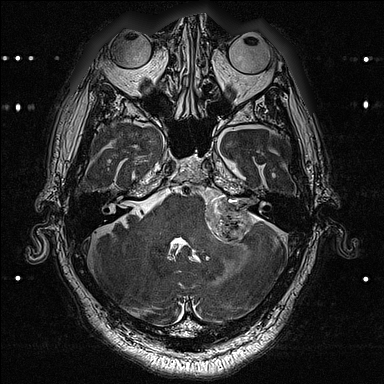
Stereotactic planning MRI (1.5 T), axial, 84-year-old man. Standard radiological display.
Slice 21 of 40, thin-slice T2-weighted TSE (1.5 mm spacing, numbered from below).
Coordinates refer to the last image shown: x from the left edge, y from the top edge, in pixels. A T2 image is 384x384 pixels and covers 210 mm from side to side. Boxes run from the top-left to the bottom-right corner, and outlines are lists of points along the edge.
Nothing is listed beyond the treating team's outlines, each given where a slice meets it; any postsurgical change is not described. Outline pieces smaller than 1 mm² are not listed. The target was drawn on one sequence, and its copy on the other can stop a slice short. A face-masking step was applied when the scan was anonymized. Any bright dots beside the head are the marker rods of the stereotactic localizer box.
There is a left-sided vestibular schwannoma (acoustic neuroma), box (x1=204 y1=196 x2=254 y2=244). It measures 28 x 28 mm on this slice (longest diameter and the width at right angles to it).
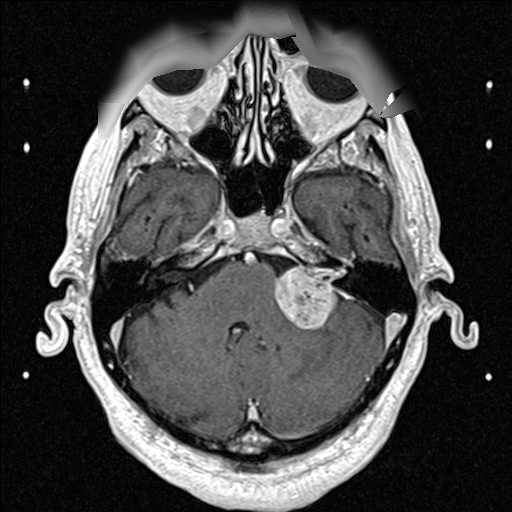
The matching contrast-enhanced T1-weighted slice (35 of 120).
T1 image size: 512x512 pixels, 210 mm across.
The tumor on this image: box (x1=274 y1=266 x2=343 y2=330). It measures 30 x 27 mm on this slice (longest diameter and the width at right angles to it). The lesion enhances.
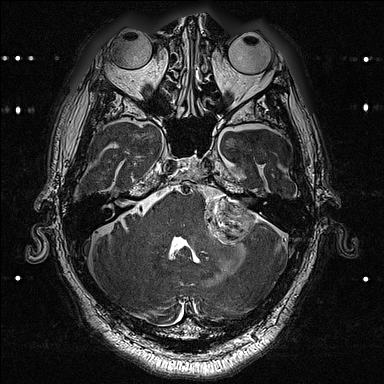
Thin-slice T2-weighted TSE, one slice higher (22/40).
The tumor on this image: box (x1=204 y1=196 x2=255 y2=244). It measures 29 x 26 mm on this slice (longest diameter and the width at right angles to it).
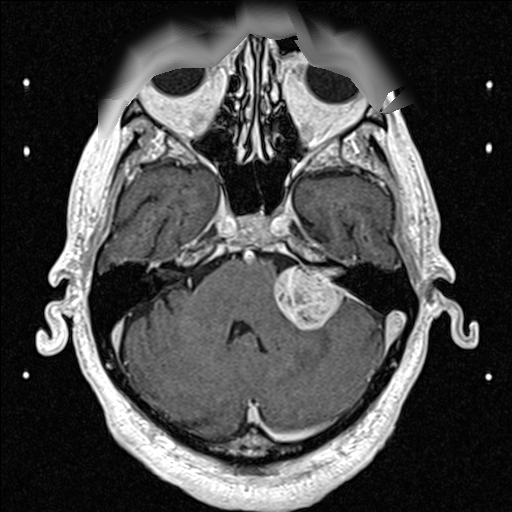
The matching contrast-enhanced T1-weighted slice (36 of 120).
The tumor on this image: box (x1=273 y1=266 x2=342 y2=330). It measures 29 x 28 mm on this slice (longest diameter and the width at right angles to it). The lesion enhances.
These levels pass through the middle part of the tumor, which is 30 mm tall in all.